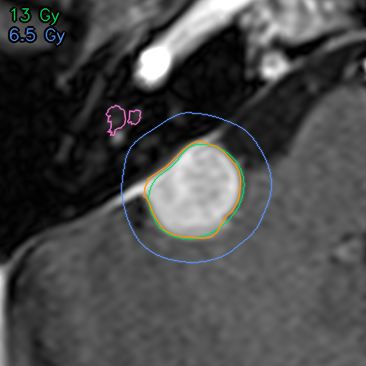
Close-up axial MR images (50 mm field) with the lines of a single-session Gamma Knife plan; 44-year-old man, patient's left on the viewer's right.
Post-gadolinium T1-weighted, lower part of the target.
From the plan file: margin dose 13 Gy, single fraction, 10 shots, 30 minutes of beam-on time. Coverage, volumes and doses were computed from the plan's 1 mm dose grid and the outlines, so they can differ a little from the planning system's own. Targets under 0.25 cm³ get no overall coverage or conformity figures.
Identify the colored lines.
Orange: the target, a right vestibular schwannoma. Green: the 13 Gy prescription isodose line. Blue: the 6.5 Gy line, half the prescription. The pink line outlines the right cochlea. On this slice about 96% of the target is inside the prescription isodose. The cochlea lies outside the 6.5 Gy line on this slice.
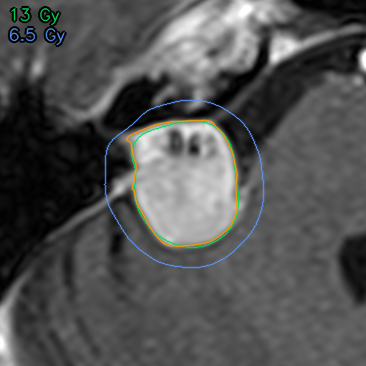
Post-gadolinium T1-weighted, largest cross-section of the target.
On this slice about 97% of the target is inside the prescription isodose.
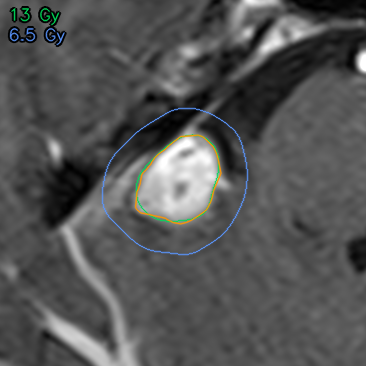
Post-gadolinium T1-weighted, upper part of the target.
On this slice about 98% of the target is inside the prescription isodose.
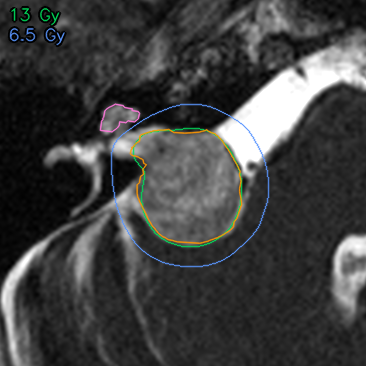
Thin-slice T2-weighted CISS, level of the cochlea.
On this slice about 98% of the target is inside the prescription isodose. The cochlea lies outside the 6.5 Gy line on this slice.
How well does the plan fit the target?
The target volume is 2.0 cm³ and the prescription isodose volume is 1.9 cm³. Coverage is about 95% and selectivity about 0.96, for a Paddick conformity index of about 0.91. The gradient index is about 2.5. The maximum dose is about 29 Gy, so the prescription falls on the 45% isodose.
Over all its slices, the cochlea receives a mean dose of about 3.2 Gy and a maximum of about 5.3 Gy.